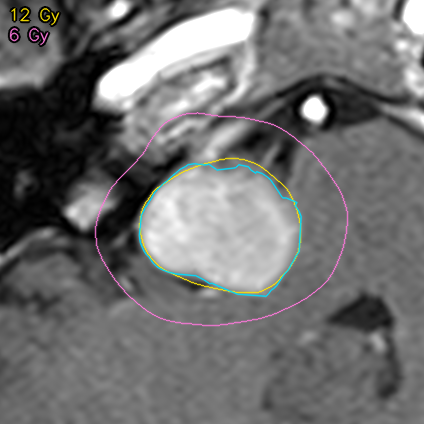
Gamma Knife treatment plan for a 35-year-old woman, shown on enlarged axial MRI (58 mm across). The patient's right is on the left of the image.
Post-gadolinium T1-weighted, lower part of the target.
FINDINGS:
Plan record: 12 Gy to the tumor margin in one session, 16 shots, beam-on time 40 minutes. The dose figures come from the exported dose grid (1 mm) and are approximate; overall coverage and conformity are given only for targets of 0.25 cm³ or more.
The cyan line is the outline of the target, a right vestibular schwannoma (acoustic neuroma). The yellow line is the prescription isodose, 12 Gy, and the pink line is half of it, 6 Gy. The prescription line covers about 98% of the target on this slice.
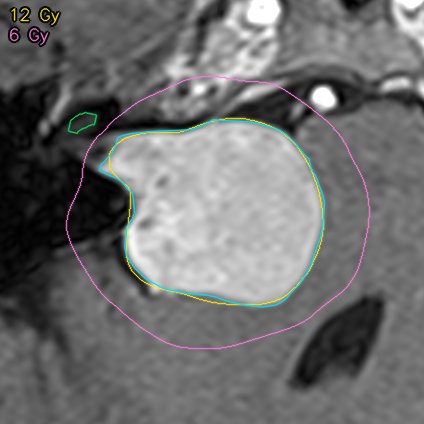
Level of the largest cross-section, post-gadolinium T1-weighted.
Green: the right cochlea. The prescription line covers about 98% of the target on this slice. On this slice the 6 Gy line does not reach the cochlea.
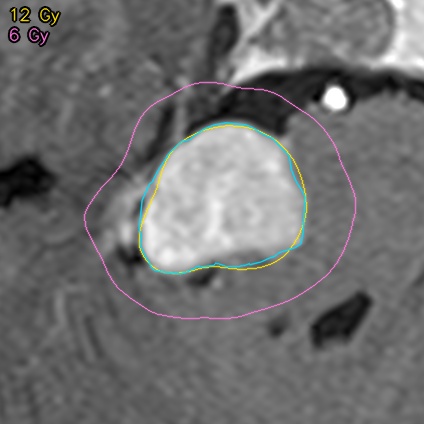
Post-gadolinium T1-weighted, upper part of the target.
The prescription line covers about 97% of the target on this slice.
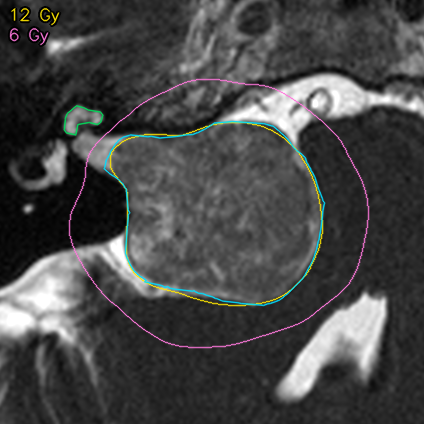
Cochlear level, high-resolution T2-weighted (CISS).
The prescription line covers about 98% of the target on this slice. On this slice the 6 Gy line does not reach the cochlea.
Impression:
The target volume is 7.3 cm³ and the prescription isodose volume is 7.5 cm³. Coverage is about 97% and selectivity about 0.95, for a Paddick conformity index of about 0.92. The gradient index is about 2.5. The maximum dose is about 27 Gy, so the prescription falls on the 44% isodose.
Over all its slices, the cochlea receives a mean dose of about 3 Gy and a maximum of about 4.5 Gy.